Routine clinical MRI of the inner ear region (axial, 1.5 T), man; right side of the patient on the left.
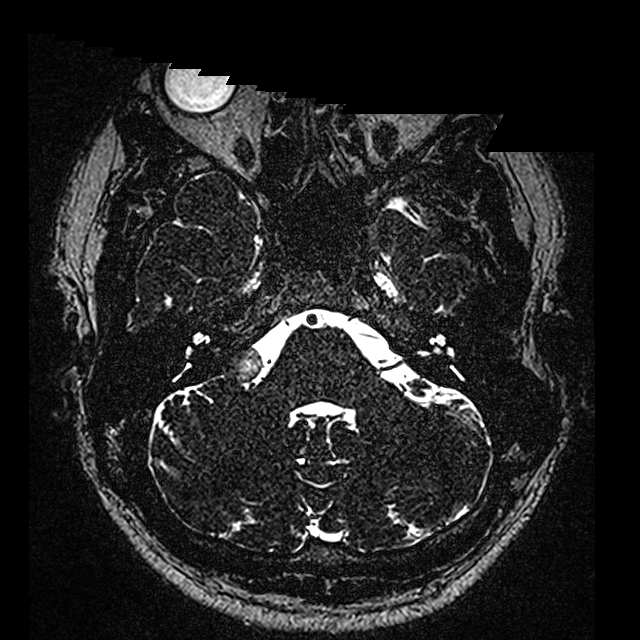
Slice 33 of 72, T2-weighted 3D SPACE (0.6 mm spacing, numbered from below).
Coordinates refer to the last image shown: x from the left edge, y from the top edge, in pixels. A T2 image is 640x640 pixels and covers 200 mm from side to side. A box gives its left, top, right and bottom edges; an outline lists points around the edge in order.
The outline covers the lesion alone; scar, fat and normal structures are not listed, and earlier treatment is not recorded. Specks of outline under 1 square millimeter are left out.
On the patient's right side there is a vestibular schwannoma (acoustic neuroma): outline [256,349], [243,348], [233,355], [230,360], [230,365], [228,369], [228,376], [231,378], [232,382], [250,381], [259,375], [263,366], [263,361]. It measures 13 x 10 mm on this slice (longest diameter and the width at right angles to it). Compared with the bright fluid it appears gray.
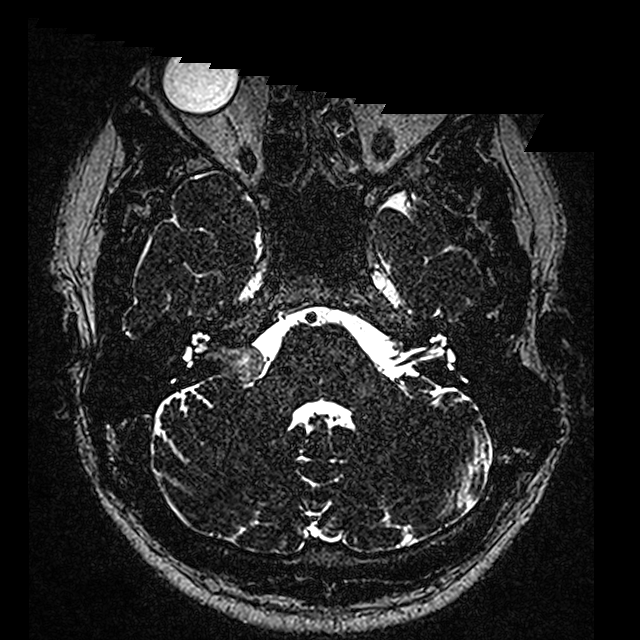
Slice 35 of 72.
Schwannoma, outline [205,354], [207,360], [215,362], [224,376], [234,383], [248,383], [258,377], [264,370], [265,361], [263,355], [255,346], [218,345], [210,348]. It measures 19 x 13 mm on this slice (longest diameter and the width at right angles to it).
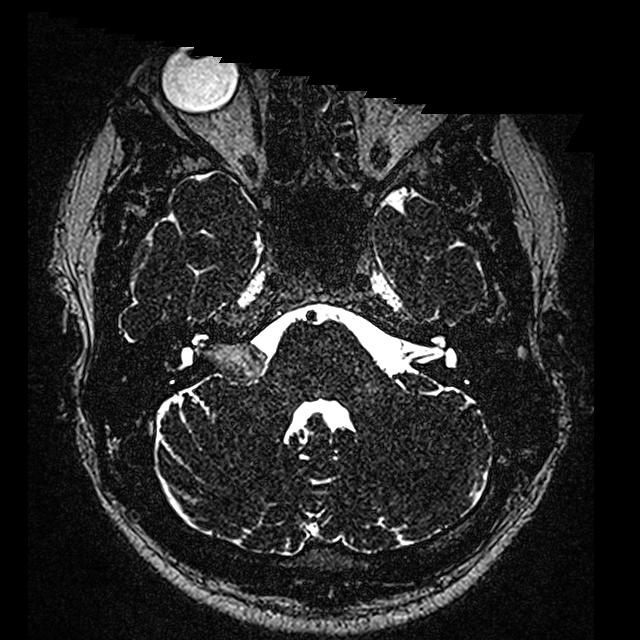
Slice 37 of 72.
Schwannoma, outline [268,365], [268,355], [250,342], [238,345], [211,343], [204,350], [204,355], [233,384], [250,385], [261,377]. It measures 20 x 14 mm on this slice (longest diameter and the width at right angles to it).
These levels pass through the middle part of the tumor, which is 11 mm tall in all.